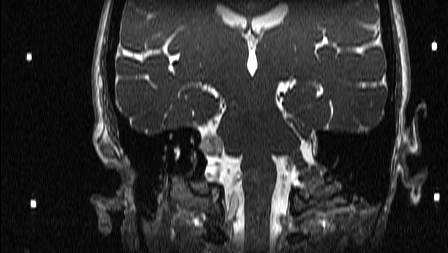
44-year-old female patient. Coronal views rebuilt from the axial 3D planning MRI (1.5 T), patient's right on the left.
Coronal view, heavily T2-weighted 3D CISS.
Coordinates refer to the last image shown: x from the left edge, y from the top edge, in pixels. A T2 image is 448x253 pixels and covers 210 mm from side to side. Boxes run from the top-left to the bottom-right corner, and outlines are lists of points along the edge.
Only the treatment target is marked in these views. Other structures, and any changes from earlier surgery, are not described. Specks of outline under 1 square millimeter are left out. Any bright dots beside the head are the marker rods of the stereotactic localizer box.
On the patient's right side there is a vestibular schwannoma: box {"x1": 199, "y1": 136, "x2": 223, "y2": 158}. Transverse 11 mm, craniocaudal 10 mm in this plane. It is darker than the cerebrospinal fluid.
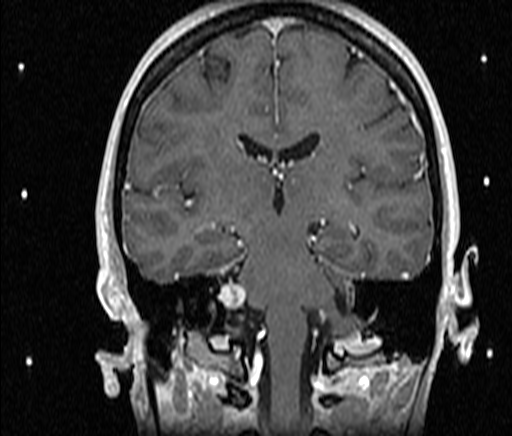
The same plane, post-gadolinium T1-weighted.
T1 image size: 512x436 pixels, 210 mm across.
Schwannoma, box {"x1": 218, "y1": 284, "x2": 246, "y2": 309}. Transverse 11 mm, craniocaudal 10 mm in this plane. It is bright after contrast.
Overall extent on T1: 12 mm transverse, 10 mm anteroposterior, 10 mm craniocaudal. Volume 0.63 cm³.